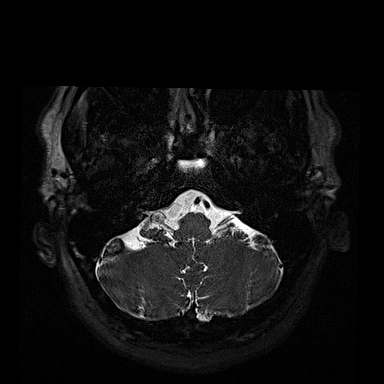
Axial MRI of the internal auditory canals at 3 T in a man, from routine clinical care. The patient's right is on the left of the image.
High-resolution T2-weighted (SPACE) image, slice 12/60 from the bottom; slice spacing 0.5 mm.
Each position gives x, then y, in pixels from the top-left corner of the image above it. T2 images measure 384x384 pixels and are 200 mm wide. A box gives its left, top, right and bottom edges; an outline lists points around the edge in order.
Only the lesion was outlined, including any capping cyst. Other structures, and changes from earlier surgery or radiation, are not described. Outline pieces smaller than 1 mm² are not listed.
Vestibular schwannoma (acoustic neuroma) on the right, 2 parts, outline [166,215], [162,211], [154,212], [151,215], [150,220], [145,222], [144,228], [147,229], [152,223], [162,224], [165,221]; box {"left": 138, "top": 216, "right": 143, "bottom": 220}. This slice clips the lower edge of the tumor.
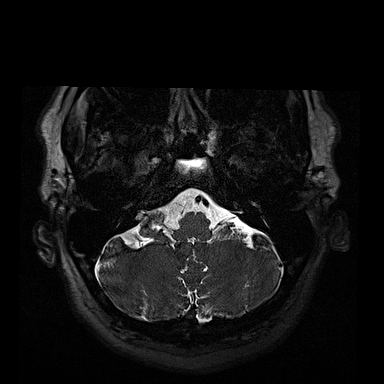
Slice 14 of 60, 1 mm higher.
The tumor on this image: outline [136,216], [137,221], [143,221], [142,224], [143,229], [152,230], [152,221], [155,221], [155,223], [159,225], [164,223], [165,221], [165,215], [163,212], [155,212], [149,216], [144,216], [143,213], [140,212]. On this slice it is 15 mm along its longest axis and 10 mm across. Compared with the bright fluid it appears gray.
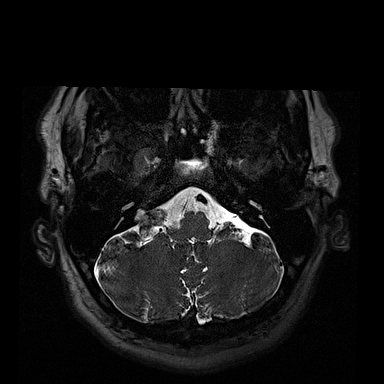
Slice 16 of 60, 1 mm higher.
The tumor on this image: outline [164,209], [150,209], [148,211], [145,211], [145,210], [137,210], [136,211], [135,221], [141,222], [141,225], [139,228], [139,234], [140,235], [147,236], [150,229], [153,226], [161,225], [162,223], [165,222], [166,212]. On this slice it is 18 mm along its longest axis and 14 mm across. Its signal is lower than that of CSF on this sequence.
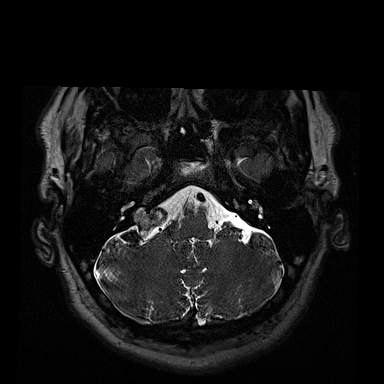
Slice 18 of 60, 1 mm higher.
The tumor on this image: outline [134,215], [134,219], [138,225], [140,235], [145,235], [145,233], [149,232], [150,230], [162,226], [162,224], [168,218], [168,211], [162,206], [155,206], [151,210], [147,210], [144,206], [141,206], [137,208]. On this slice it is 19 mm along its longest axis and 16 mm across. Its signal is lower than that of CSF on this sequence.
These levels pass through the lower part of a right vestibular schwannoma (acoustic neuroma) that spans 22 mm from bottom to top.